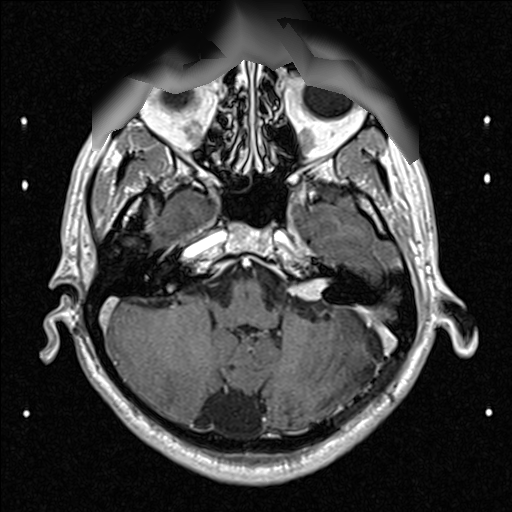
Stereotactic planning MRI (1.5 T), axial, 47-year-old male patient. Standard radiological display.
Slice 37 of 120, T1-weighted with contrast (1.5 mm spacing, numbered from below).
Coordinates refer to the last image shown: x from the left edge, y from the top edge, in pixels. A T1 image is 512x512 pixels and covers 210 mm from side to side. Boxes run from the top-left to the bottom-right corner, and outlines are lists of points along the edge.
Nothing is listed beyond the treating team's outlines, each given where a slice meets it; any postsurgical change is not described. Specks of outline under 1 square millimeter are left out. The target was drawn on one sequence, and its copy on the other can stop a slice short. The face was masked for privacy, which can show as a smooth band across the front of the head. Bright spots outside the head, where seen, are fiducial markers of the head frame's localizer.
On the patient's left side there is a vestibular schwannoma: outline (289, 288), (293, 284), (309, 283), (318, 278), (325, 280), (328, 283), (327, 287), (321, 293), (322, 295), (320, 299), (305, 300), (297, 296), (291, 295). On this slice it is 16 mm along its longest axis and 8.8 mm across. Enhancement is strong and mostly uniform.
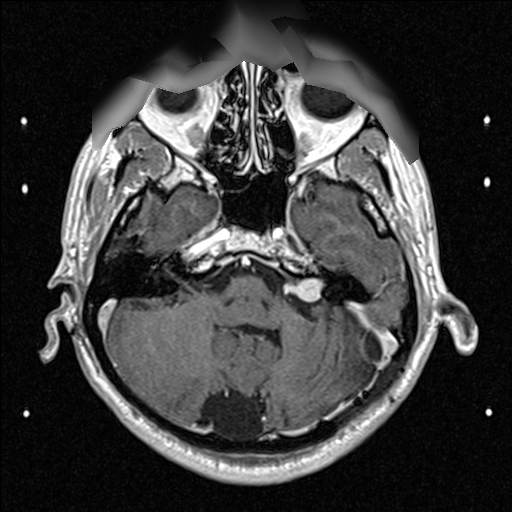
T1-weighted with contrast, one slice higher (38/120).
Tumor: outline (327, 285), (322, 289), (320, 298), (317, 301), (306, 302), (294, 294), (287, 295), (283, 293), (285, 284), (288, 282), (300, 279), (312, 278), (324, 279). On this slice it is 18 mm along its longest axis and 10 mm across. The lesion enhances.
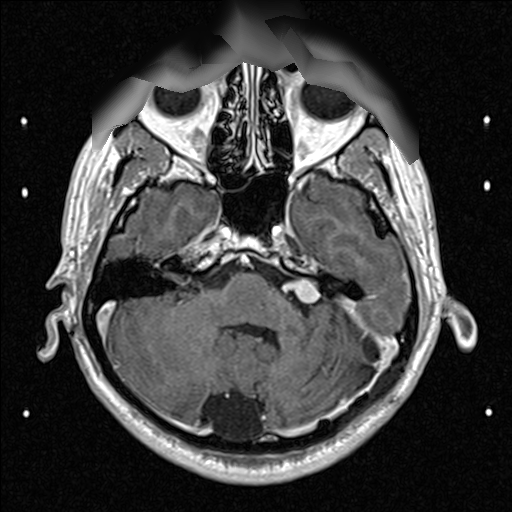
T1-weighted with contrast, one slice higher (39/120).
Tumor: outline (321, 295), (317, 301), (312, 303), (304, 303), (299, 300), (294, 291), (289, 291), (287, 294), (281, 289), (282, 286), (285, 283), (304, 278), (317, 281), (318, 289). On this slice it is 16 mm along its longest axis and 10 mm across.
The tumor is at its widest on T1 slice 38: 18 x 10 mm. Over all slices it is 16 mm tall, with a volume of 1.3 cm³.